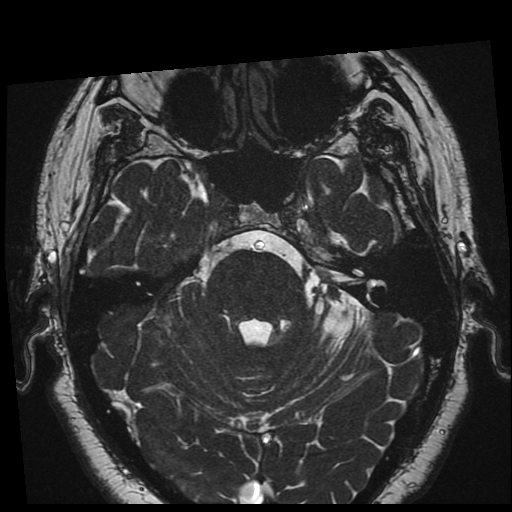
Routine MRI of the internal auditory meatuses and cerebellopontine angles, axial plane, 1.5 T, man. The patient's left is on the viewer's right.
Slice 54 of 68, heavily T2-weighted 3D FIESTA (0.5 mm spacing, numbered from below).
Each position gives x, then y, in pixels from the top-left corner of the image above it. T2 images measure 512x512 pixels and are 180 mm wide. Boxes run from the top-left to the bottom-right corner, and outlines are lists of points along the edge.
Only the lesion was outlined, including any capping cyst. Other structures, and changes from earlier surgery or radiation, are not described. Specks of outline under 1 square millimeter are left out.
There is a left-sided vestibular schwannoma, outline (319,272), (318,273), (318,278), (324,284), (326,284), (328,287), (327,288), (328,296), (333,300), (338,300), (339,299), (339,293), (337,291), (336,283), (331,280), (330,276), (327,273). It measures 12 x 4.8 mm on this slice (longest diameter and the width at right angles to it).
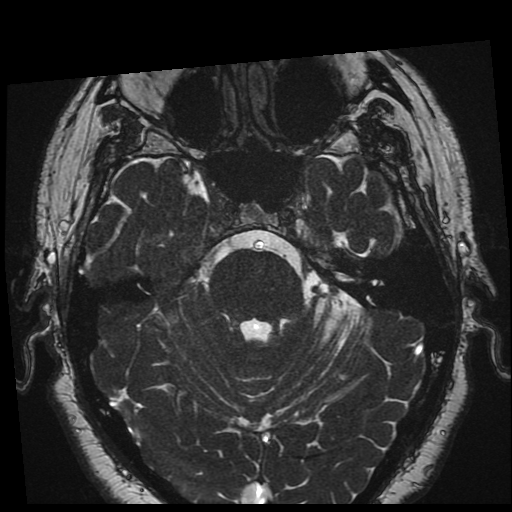
Slice 56 of 68, 1 mm higher.
Schwannoma, box (x1=330 y1=286 x2=338 y2=294). It measures 3.3 x 2.9 mm on this slice (longest diameter and the width at right angles to it). This is the highest slice with a tumor outline.
These levels pass through the upper part of the tumor, which is 16 mm tall in all.